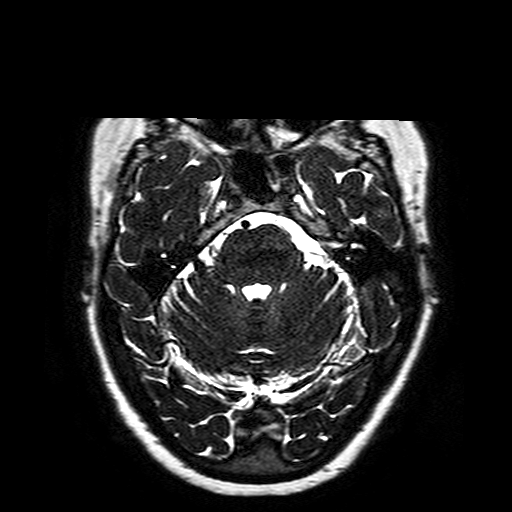
Routine clinical MRI of the inner ear region (axial, 1.5 T), woman; right side of the patient on the left.
High-resolution T2-weighted (DRIVE) image, slice 38/60 from the bottom; slice spacing 0.6 mm.
FINDINGS:
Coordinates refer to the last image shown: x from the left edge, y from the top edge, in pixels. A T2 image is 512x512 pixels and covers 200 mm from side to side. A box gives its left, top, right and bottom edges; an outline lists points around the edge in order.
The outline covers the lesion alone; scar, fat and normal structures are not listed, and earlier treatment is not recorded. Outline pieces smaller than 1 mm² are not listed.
On the patient's right side there is a vestibular schwannoma: box x1=192, y1=258, x2=206, y2=274. On this slice it is 7.1 mm along its longest axis and 4.4 mm across.
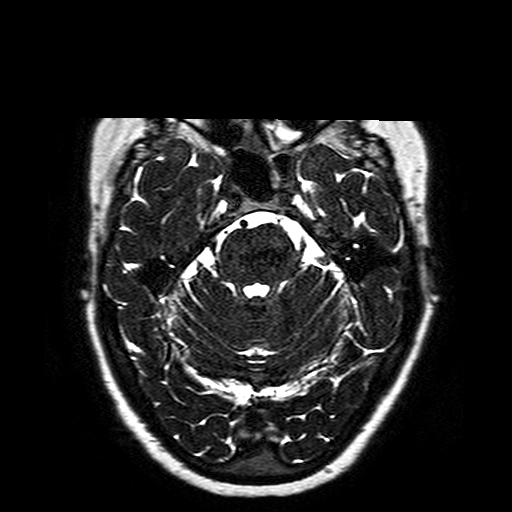
Slice 40 of 60.
Tumor: box x1=197, y1=260, x2=203, y2=272. On this slice it is 4.7 mm along its longest axis and 2.8 mm across.
IMPRESSION:
These levels pass through the upper part of a right vestibular schwannoma that spans 9.6 mm from bottom to top.